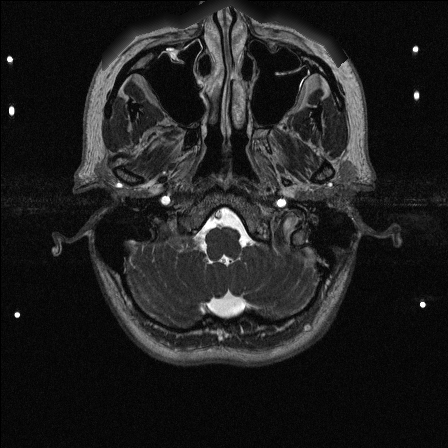
MRI through the posterior fossa, axial plane, 1.5 T. 37-year-old woman; planning study for stereotactic radiosurgery. Anterior is up and the patient's left is on the viewer's right.
Thin-slice T2-weighted CISS, slice 16 of 80 (counted upward, 1.5 mm apart).
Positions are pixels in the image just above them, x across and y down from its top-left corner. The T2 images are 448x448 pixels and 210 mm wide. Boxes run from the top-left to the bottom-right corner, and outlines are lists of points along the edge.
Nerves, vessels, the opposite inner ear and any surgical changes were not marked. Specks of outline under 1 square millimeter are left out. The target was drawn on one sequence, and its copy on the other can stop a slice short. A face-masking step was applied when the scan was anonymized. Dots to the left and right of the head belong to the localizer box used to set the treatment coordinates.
Right vestibular schwannoma (acoustic neuroma): outline (200, 242), (196, 249), (186, 252), (177, 251), (171, 245), (172, 239), (175, 236), (189, 236), (194, 238), (198, 239). Longest in-plane diameter 14 mm, perpendicular width 7.8 mm. Compared with the bright fluid it appears gray.
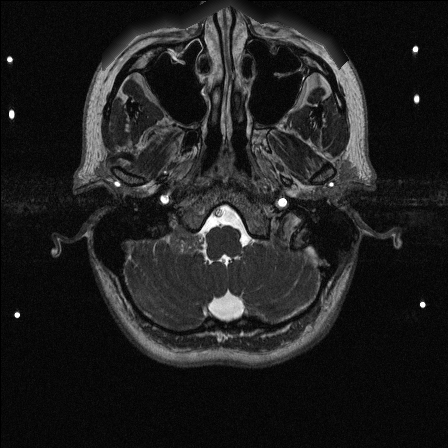
Slice 17 of 80, thin-slice T2-weighted CISS.
Tumor: outline (204, 240), (199, 250), (190, 255), (177, 253), (172, 248), (169, 242), (170, 235), (172, 232), (179, 229), (183, 230), (190, 234), (198, 234). Longest in-plane diameter 16 mm, perpendicular width 12 mm.
These levels pass through the lower part of the tumor, which is 24 mm tall in all.